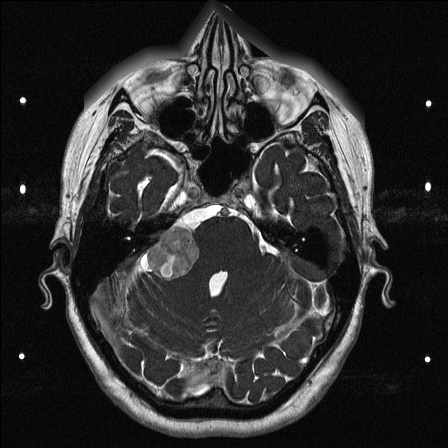
Stereotactic planning MRI (1.5 T), axial, 64-year-old woman. Standard radiological display.
Heavily T2-weighted 3D CISS, slice 34 of 80 (counted upward, 1.5 mm apart).
Findings:
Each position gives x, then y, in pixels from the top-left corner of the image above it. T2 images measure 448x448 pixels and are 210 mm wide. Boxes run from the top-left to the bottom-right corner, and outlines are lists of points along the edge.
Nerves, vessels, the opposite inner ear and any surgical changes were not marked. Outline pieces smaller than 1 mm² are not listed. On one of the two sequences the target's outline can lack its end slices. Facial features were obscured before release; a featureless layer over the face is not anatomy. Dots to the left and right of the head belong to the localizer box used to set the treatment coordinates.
On the patient's right side there is a vestibular schwannoma: outline (190, 232), (199, 250), (196, 260), (184, 275), (172, 279), (162, 278), (149, 265), (149, 249), (172, 227). It measures 25 x 22 mm on this slice (longest diameter and the width at right angles to it).
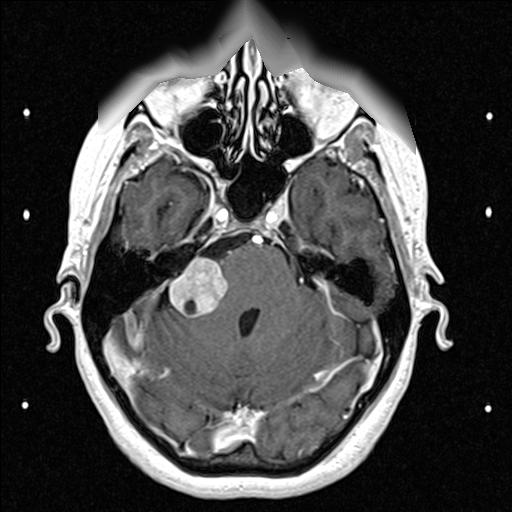
Contrast-enhanced T1-weighted 3D gradient-echo image at about the same level (slice 35 of 120).
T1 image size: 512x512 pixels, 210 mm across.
Tumor: outline (188, 317), (171, 302), (171, 283), (182, 274), (197, 257), (214, 261), (220, 268), (228, 284), (227, 289), (213, 311), (196, 317). It measures 25 x 21 mm on this slice (longest diameter and the width at right angles to it). It is bright after contrast.
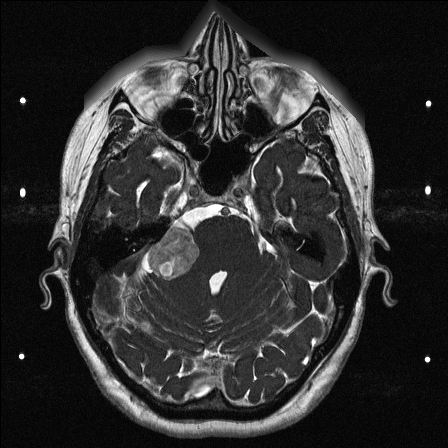
Next slice up, heavily T2-weighted 3D CISS (35 of 80).
Tumor: outline (199, 250), (198, 256), (187, 272), (169, 279), (157, 273), (149, 264), (152, 249), (169, 230), (173, 228), (190, 232). It measures 25 x 22 mm on this slice (longest diameter and the width at right angles to it). Its signal is lower than that of CSF on this sequence.
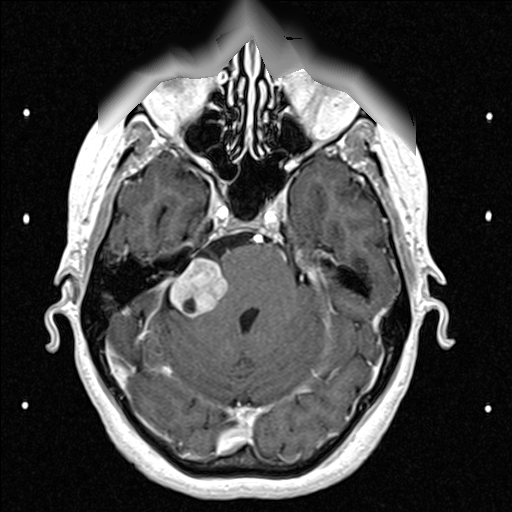
Contrast-enhanced T1-weighted 3D gradient-echo image at about the same level (slice 36 of 120).
Tumor: outline (170, 300), (173, 283), (192, 261), (198, 258), (217, 264), (228, 284), (227, 290), (214, 309), (193, 318), (179, 310). It measures 25 x 22 mm on this slice (longest diameter and the width at right angles to it). It enhances and is brighter than brain.
Summary:
These levels pass through the upper part of the tumor, which is 22 mm tall in all.